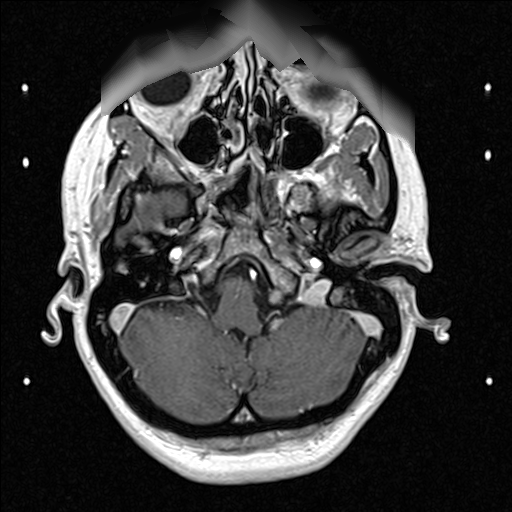
48-year-old woman. Axial 1.5 T MRI through the skull base and posterior fossa, done to plan Gamma Knife treatment; right side of the patient on the left.
T1-weighted with contrast, slice 36 of 120 (counted upward, 1.5 mm apart).
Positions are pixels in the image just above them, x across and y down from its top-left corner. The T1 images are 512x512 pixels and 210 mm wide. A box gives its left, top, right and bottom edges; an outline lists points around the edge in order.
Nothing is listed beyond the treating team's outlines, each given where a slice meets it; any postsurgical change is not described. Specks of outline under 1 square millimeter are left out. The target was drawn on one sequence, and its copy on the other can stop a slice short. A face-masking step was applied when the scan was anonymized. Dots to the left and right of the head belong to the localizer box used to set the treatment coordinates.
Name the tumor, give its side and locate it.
Left vestibular schwannoma (acoustic neuroma): box [270, 292, 281, 303]. On this slice it is 5.4 mm along its longest axis and 3.9 mm across. It enhances and is brighter than brain. This slice clips the lower edge of the tumor.
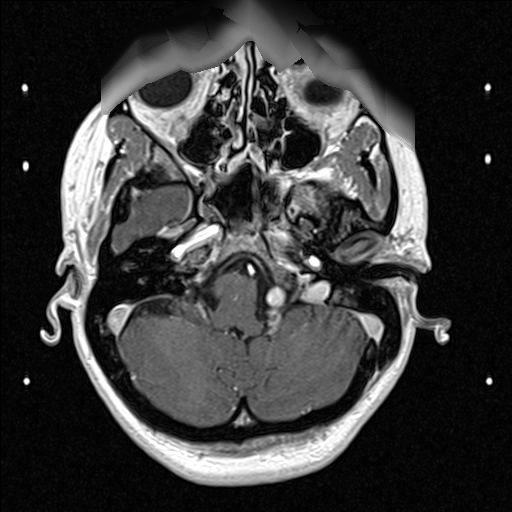
Next slice up, T1-weighted with contrast (37 of 120).
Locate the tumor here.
The tumor on this image: outline (276, 287), (280, 288), (285, 295), (282, 305), (278, 308), (272, 307), (267, 301), (267, 294), (269, 292). On this slice it is 8.6 mm along its longest axis and 7.6 mm across. It enhances strongly and fairly evenly.
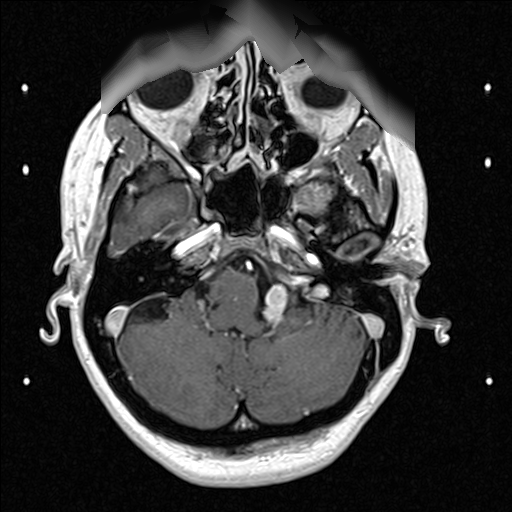
Next slice up, T1-weighted with contrast (38 of 120).
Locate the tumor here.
The tumor on this image: outline (272, 323), (269, 322), (264, 315), (267, 307), (265, 303), (266, 295), (274, 285), (283, 286), (288, 294), (286, 306), (282, 314). On this slice it is 16 mm along its longest axis and 9.1 mm across.
These levels pass through the lower part of the tumor, which is 26 mm tall in all.